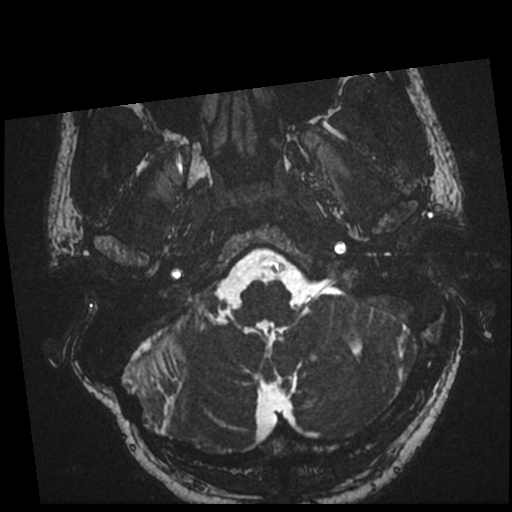
Routine MRI of the internal auditory meatuses and cerebellopontine angles, axial plane, 1.5 T, man. The patient's left is on the viewer's right.
FIESTA, slice 16 of 84 (counted upward, 0.4 mm apart).
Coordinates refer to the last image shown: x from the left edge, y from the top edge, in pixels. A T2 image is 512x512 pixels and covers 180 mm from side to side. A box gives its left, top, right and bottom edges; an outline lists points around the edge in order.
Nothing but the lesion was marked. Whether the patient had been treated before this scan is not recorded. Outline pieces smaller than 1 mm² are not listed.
On the patient's right side there is an acoustic neuroma (vestibular schwannoma): box {"x1": 212, "y1": 285, "x2": 218, "y2": 288}. Longest in-plane diameter 2.3 mm, perpendicular width 1.5 mm. This is the lowest slice with a tumor outline.
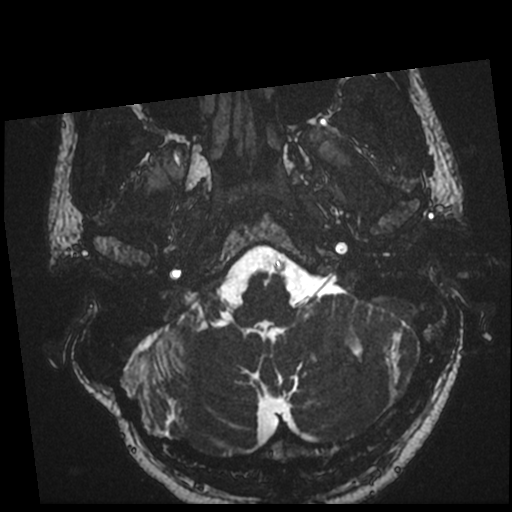
Slice 19 of 84, 1.2 mm higher.
Tumor: 2 parts, box {"x1": 198, "y1": 320, "x2": 207, "y2": 332}; box {"x1": 216, "y1": 278, "x2": 225, "y2": 289}.
These levels pass through the lower part of the tumor, which is 15 mm tall in all.